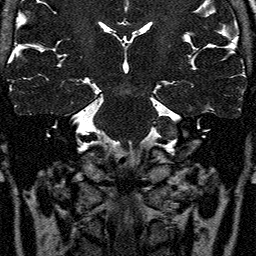
Routine MRI of the internal auditory meatuses and cerebellopontine angles, coronal plane, 1 T, woman. The patient's left is on the viewer's right.
Slice 20 of 30, thin-slice T2-weighted (0.7 mm spacing, numbered from anterior to posterior).
Findings:
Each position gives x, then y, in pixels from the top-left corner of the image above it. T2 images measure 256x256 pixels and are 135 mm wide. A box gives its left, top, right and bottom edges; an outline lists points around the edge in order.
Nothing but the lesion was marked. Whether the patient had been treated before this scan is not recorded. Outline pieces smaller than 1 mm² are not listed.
On the patient's left side there is a vestibular schwannoma: outline (160 117), (158 121), (156 121), (156 123), (154 124), (157 127), (158 132), (164 138), (175 139), (175 136), (179 135), (180 128), (178 128), (175 125), (175 122), (172 122), (169 117), (167 116). It measures 14 x 11 mm on this slice (longest diameter and the width at right angles to it). It is darker than the cerebrospinal fluid.
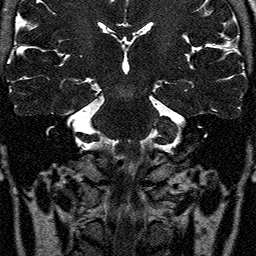
1.4 mm further back: slice 22/30.
The tumor on this image: outline (162 116), (162 118), (159 119), (158 123), (155 124), (158 127), (158 132), (161 133), (163 136), (167 137), (176 136), (177 135), (176 130), (178 130), (177 125), (175 125), (175 123), (173 123), (169 117). It measures 13 x 10 mm on this slice (longest diameter and the width at right angles to it). Its signal is lower than that of CSF on this sequence.
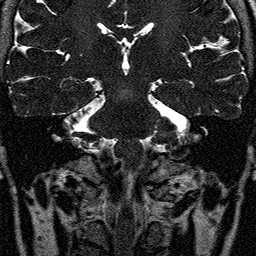
1.4 mm further back: slice 24/30.
The tumor on this image: outline (161 119), (161 123), (157 123), (157 125), (159 127), (158 132), (164 132), (164 135), (173 136), (173 134), (171 133), (171 130), (174 130), (176 125), (173 125), (173 123), (168 121), (168 119), (166 119), (166 118). It measures 11 x 9.8 mm on this slice (longest diameter and the width at right angles to it). Its signal is lower than that of CSF on this sequence.
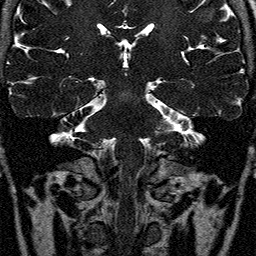
1.4 mm further back: slice 26/30.
The tumor on this image: box {"x1": 159, "y1": 130, "x2": 164, "y2": 132}. It measures 2.6 x 1.3 mm on this slice (longest diameter and the width at right angles to it). This slice clips the back edge of the tumor.
Summary:
These levels pass through the back part of a left vestibular schwannoma that spans 13 mm from front to back.